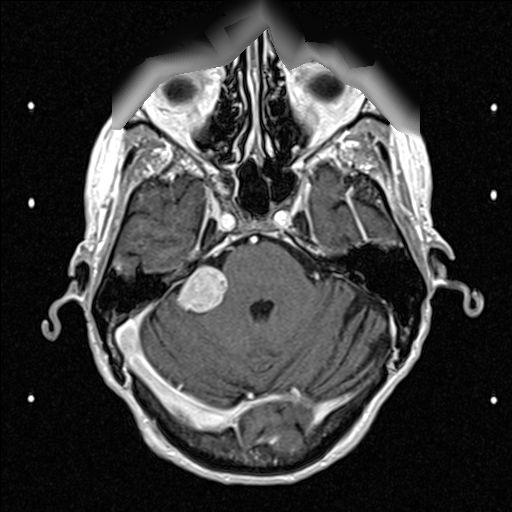
Axial MRI of the head at 1.5 T in a 78-year-old woman, acquired for Gamma Knife radiosurgery planning. The patient's right is on the left of the image.
Contrast-enhanced T1-weighted, slice 38 of 120 (counted upward, 1.5 mm apart).
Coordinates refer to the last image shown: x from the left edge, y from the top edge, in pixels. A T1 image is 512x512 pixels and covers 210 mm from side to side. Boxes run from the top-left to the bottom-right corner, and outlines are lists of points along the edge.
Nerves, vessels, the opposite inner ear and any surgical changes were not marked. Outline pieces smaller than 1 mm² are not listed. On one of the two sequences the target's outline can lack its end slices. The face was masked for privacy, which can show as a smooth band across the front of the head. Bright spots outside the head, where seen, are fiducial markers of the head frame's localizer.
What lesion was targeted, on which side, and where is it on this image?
On the patient's right side there is a vestibular schwannoma: outline [178,304], [178,297], [184,286], [198,268], [204,266], [212,267], [225,276], [228,285], [221,302], [214,308], [205,312], [197,312], [184,308]. It measures 22 x 17 mm on this slice (longest diameter and the width at right angles to it). The lesion enhances fairly homogeneously.
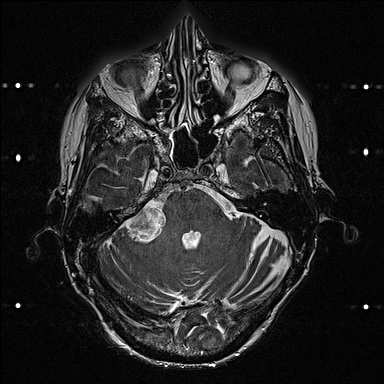
Thin-slice T2-weighted TSE image at about the same level (slice 22 of 40).
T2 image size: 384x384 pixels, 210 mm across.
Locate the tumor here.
Tumor: outline [164,213], [166,219], [161,233], [154,238], [142,240], [133,237], [129,234], [128,229], [132,222], [144,207], [148,205], [154,206]. It measures 22 x 17 mm on this slice (longest diameter and the width at right angles to it).
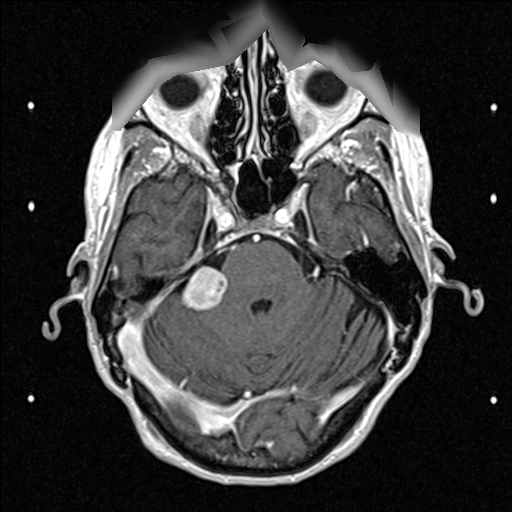
Slice 39 of 120, contrast-enhanced T1-weighted.
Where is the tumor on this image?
Tumor: outline [183,303], [183,293], [190,280], [201,268], [213,269], [223,274], [227,278], [227,287], [220,302], [210,309], [199,310]. It measures 20 x 17 mm on this slice (longest diameter and the width at right angles to it). The lesion enhances.
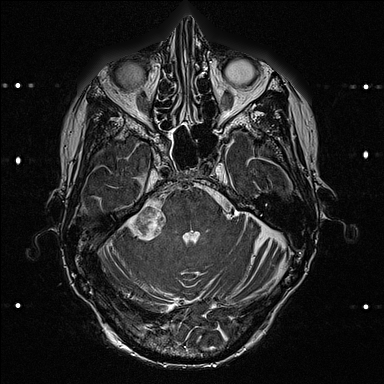
Thin-slice T2-weighted TSE image at about the same level (slice 23 of 40).
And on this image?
Tumor: outline [165,215], [165,222], [160,232], [152,238], [144,239], [132,233], [132,226], [137,216], [146,207], [155,207], [162,211]. It measures 20 x 17 mm on this slice (longest diameter and the width at right angles to it).
These levels pass through the upper part of the tumor, which is 24 mm tall in all.